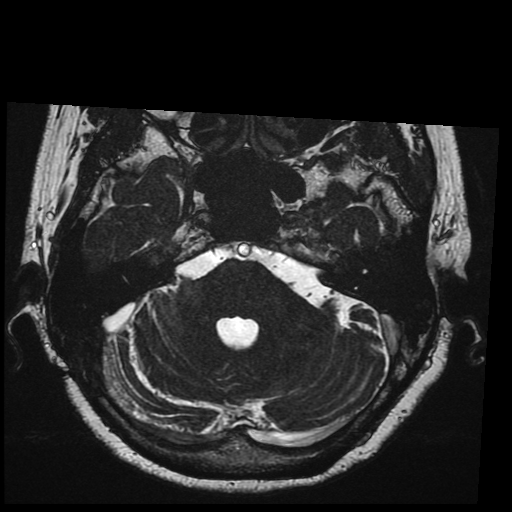
Axial 1.5 T MRI through the temporal bones and posterior fossa of a female patient; standard radiological display.
Slice 38 of 64, high-resolution T2-weighted (FIESTA) (0.5 mm spacing, numbered from below).
FINDINGS:
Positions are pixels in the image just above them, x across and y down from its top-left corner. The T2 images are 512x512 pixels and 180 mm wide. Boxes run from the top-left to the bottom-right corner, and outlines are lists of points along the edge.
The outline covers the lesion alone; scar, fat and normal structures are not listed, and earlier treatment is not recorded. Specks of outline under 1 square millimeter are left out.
On the patient's right side there is an acoustic neuroma (vestibular schwannoma): box left=167, top=273, right=176, bottom=286. Longest in-plane diameter 4.6 mm, perpendicular width 3.6 mm.
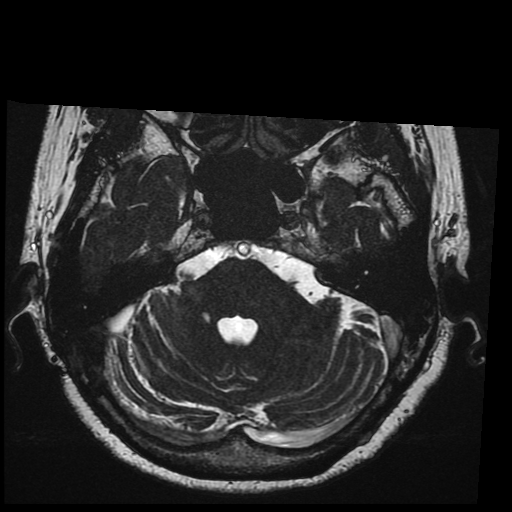
1 mm higher: slice 40/64.
The tumor on this image: box left=163, top=270, right=178, bottom=284. Longest in-plane diameter 6.7 mm, perpendicular width 4.1 mm.
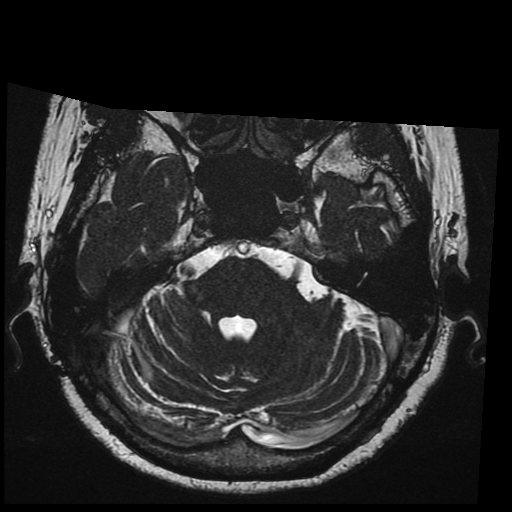
1 mm higher: slice 42/64.
The tumor on this image: box left=172, top=276, right=178, bottom=283. Longest in-plane diameter 2.8 mm, perpendicular width 2 mm.
Impression:
These levels pass through the upper part of a right acoustic neuroma (vestibular schwannoma) that spans 12 mm from bottom to top.